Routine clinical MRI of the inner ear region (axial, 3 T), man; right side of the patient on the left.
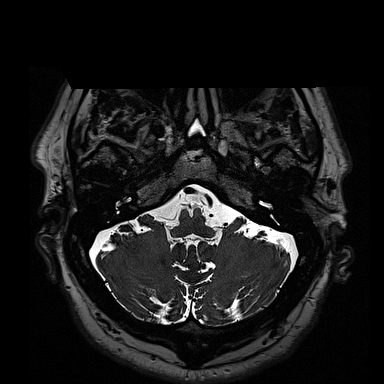
Slice 18 of 60, heavily T2-weighted (0.5 mm spacing, numbered from below).
Findings:
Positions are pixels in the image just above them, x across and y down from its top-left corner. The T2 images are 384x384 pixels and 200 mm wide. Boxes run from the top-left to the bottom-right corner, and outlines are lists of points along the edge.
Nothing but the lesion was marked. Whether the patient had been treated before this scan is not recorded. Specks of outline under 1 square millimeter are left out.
There is a right-sided acoustic neuroma (vestibular schwannoma), box [129, 205, 137, 210]. It measures 4.8 x 2.4 mm on this slice (longest diameter and the width at right angles to it). This is the lowest slice with a tumor outline.
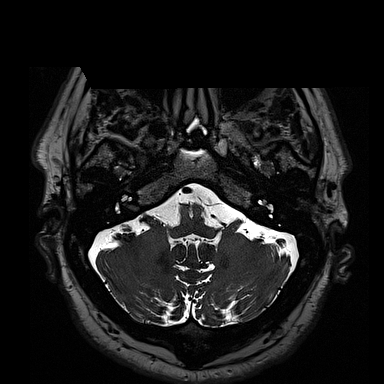
Slice 20 of 60.
Tumor: box [128, 205, 139, 211]. It measures 6.4 x 3.3 mm on this slice (longest diameter and the width at right angles to it).
IMPRESSION:
These levels pass through the lower part of a right acoustic neuroma (vestibular schwannoma) that spans 8.5 mm from bottom to top.